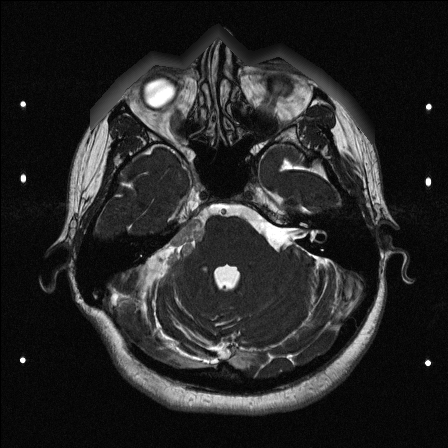
Axial MRI of the head at 1.5 T in a 45-year-old female patient, acquired for Gamma Knife radiosurgery planning. The patient's right is on the left of the image.
Thin-slice T2-weighted CISS image, slice 30/80 from the bottom; slice spacing 1.5 mm.
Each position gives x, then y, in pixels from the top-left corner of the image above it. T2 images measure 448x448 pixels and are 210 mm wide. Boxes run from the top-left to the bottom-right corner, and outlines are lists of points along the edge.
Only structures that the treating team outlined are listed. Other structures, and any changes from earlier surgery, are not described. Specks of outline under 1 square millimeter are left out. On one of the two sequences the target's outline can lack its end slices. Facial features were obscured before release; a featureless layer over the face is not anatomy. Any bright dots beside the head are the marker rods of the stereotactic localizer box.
Vestibular schwannoma on the right, outline (203, 224), (205, 228), (204, 234), (201, 238), (192, 242), (192, 251), (189, 255), (182, 254), (181, 253), (183, 247), (181, 245), (176, 247), (168, 244), (168, 241), (171, 236), (179, 232), (189, 222), (194, 220), (197, 220). It measures 19 x 13 mm on this slice (longest diameter and the width at right angles to it). Compared with the bright fluid it appears gray.
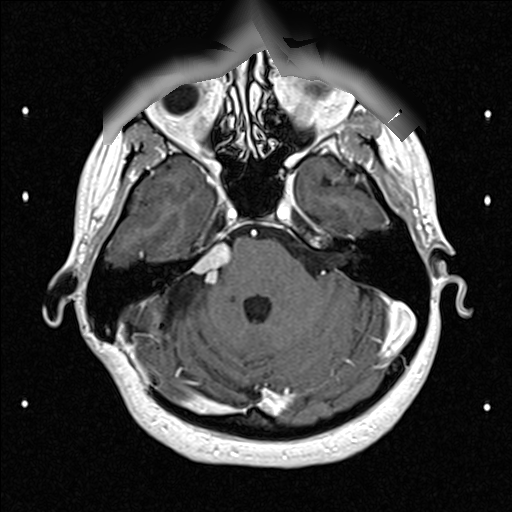
T1-weighted with contrast image at about the same level (slice 42 of 120).
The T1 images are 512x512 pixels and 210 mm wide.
The tumor on this image: outline (206, 283), (205, 282), (207, 274), (205, 272), (203, 274), (198, 274), (192, 271), (192, 268), (215, 245), (220, 243), (226, 244), (232, 253), (231, 259), (227, 264), (217, 269), (217, 279), (215, 284). It measures 18 x 14 mm on this slice (longest diameter and the width at right angles to it). It is bright after contrast.
This level passes through the middle part of the tumor, which is 20 mm tall in all.